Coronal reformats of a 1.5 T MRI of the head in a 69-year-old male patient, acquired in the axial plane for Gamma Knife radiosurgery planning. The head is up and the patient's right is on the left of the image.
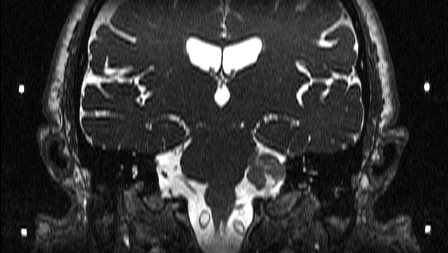
High-resolution T2-weighted (CISS), coronal plane 1 of 3, front to back.
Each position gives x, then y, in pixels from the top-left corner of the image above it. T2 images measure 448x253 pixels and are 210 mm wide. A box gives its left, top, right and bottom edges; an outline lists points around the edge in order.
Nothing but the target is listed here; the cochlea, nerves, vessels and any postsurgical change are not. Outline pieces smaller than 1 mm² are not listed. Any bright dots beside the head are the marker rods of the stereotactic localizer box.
Vestibular schwannoma (acoustic neuroma) on the left, box left=248, top=153, right=285, bottom=188. Transverse 17 mm, craniocaudal 16 mm in this plane. Its signal is lower than that of CSF on this sequence.
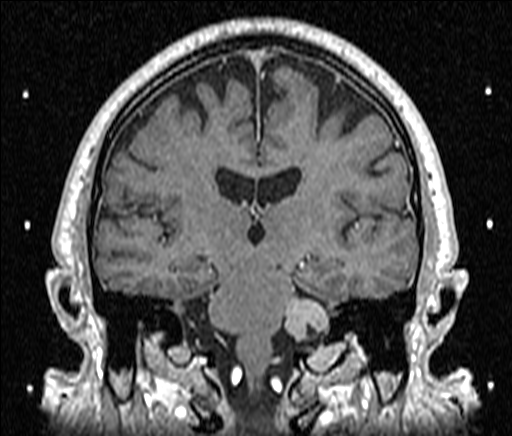
The same plane, T1-weighted with contrast.
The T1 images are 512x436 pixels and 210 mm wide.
Tumor: box left=286, top=299, right=328, bottom=339. Transverse 17 mm, craniocaudal 16 mm in this plane. Enhancement is strong and mostly uniform.
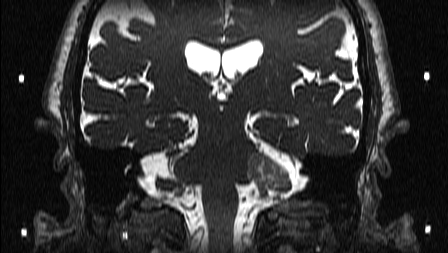
High-resolution T2-weighted (CISS), coronal plane 2 of 3, front to back.
Tumor: box left=248, top=153, right=289, bottom=191. Transverse 19 mm, craniocaudal 18 mm in this plane. Its signal is lower than that of CSF on this sequence.
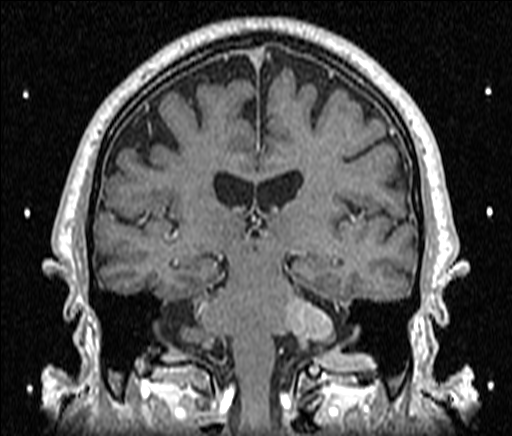
The same plane, T1-weighted with contrast.
Tumor: box left=286, top=299, right=332, bottom=342. Transverse 19 mm, craniocaudal 18 mm in this plane. Enhancement is strong and mostly uniform.
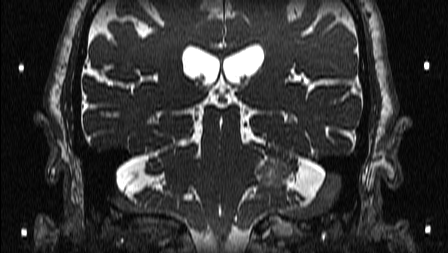
High-resolution T2-weighted (CISS), coronal plane 3 of 3, front to back.
Tumor: box left=256, top=159, right=291, bottom=188. Transverse 16 mm, craniocaudal 14 mm in this plane.
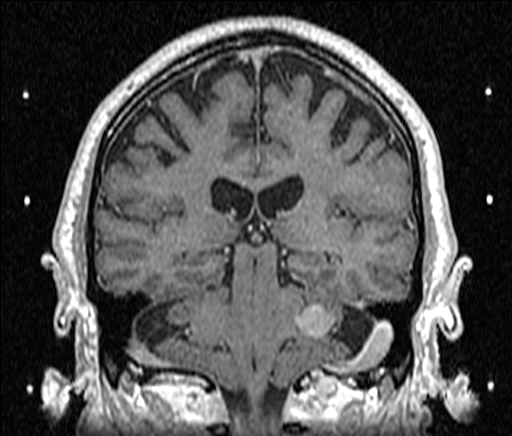
The same plane, T1-weighted with contrast.
Tumor: box left=295, top=306, right=335, bottom=339. Transverse 16 mm, craniocaudal 14 mm in this plane.
From the outlines on all axial T1 slices, the tumor spans 24 mm from side to side, 22 mm from front to back and 18 mm from bottom to top; its volume is 3.3 cm³.